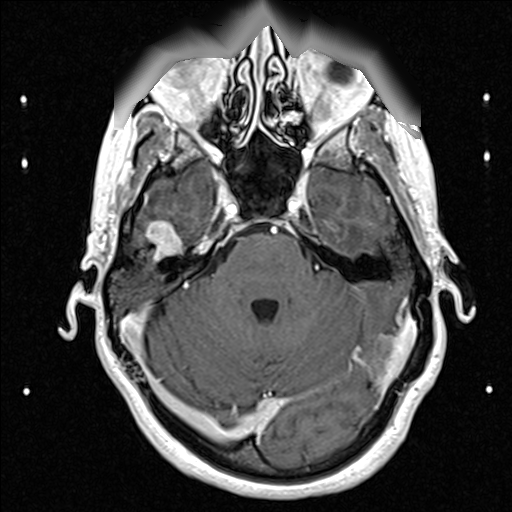
MRI through the posterior fossa, axial plane, 1.5 T. 57-year-old woman; planning study for stereotactic radiosurgery. Anterior is up and the patient's left is on the viewer's right.
Slice 38 of 120, T1-weighted with contrast (1.5 mm spacing, numbered from below).
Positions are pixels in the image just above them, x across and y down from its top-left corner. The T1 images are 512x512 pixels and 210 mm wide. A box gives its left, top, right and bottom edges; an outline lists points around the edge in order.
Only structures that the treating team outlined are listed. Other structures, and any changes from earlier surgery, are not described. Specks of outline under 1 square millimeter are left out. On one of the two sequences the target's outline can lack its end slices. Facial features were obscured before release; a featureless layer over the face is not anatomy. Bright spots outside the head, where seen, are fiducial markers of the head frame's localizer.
There is a right-sided vestibular schwannoma, outline [157, 262], [153, 259], [156, 244], [147, 238], [145, 233], [150, 222], [157, 221], [165, 221], [172, 225], [176, 235], [180, 238], [182, 243], [181, 249], [179, 253], [165, 256]. On this slice it is 17 mm along its longest axis and 15 mm across. The lesion enhances fairly homogeneously.
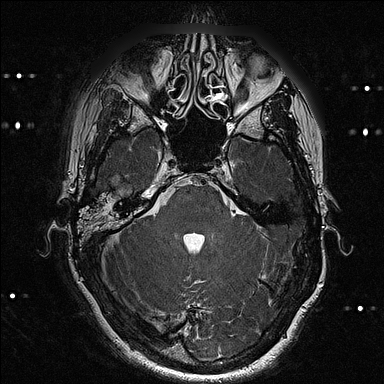
Thin-slice T2-weighted TSE image at about the same level (slice 12 of 20).
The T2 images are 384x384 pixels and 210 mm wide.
The tumor on this image: outline [132, 195], [118, 200], [116, 199], [113, 197], [114, 187], [109, 183], [108, 179], [111, 172], [116, 171], [121, 171], [126, 175], [129, 181], [134, 187]. On this slice it is 17 mm along its longest axis and 14 mm across. Compared with the bright fluid it appears gray.
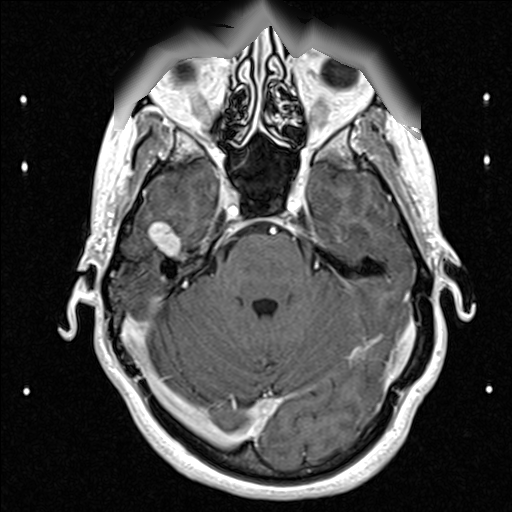
Slice 39 of 120, T1-weighted with contrast.
The tumor on this image: outline [174, 256], [168, 257], [158, 249], [157, 245], [150, 237], [148, 233], [149, 229], [154, 223], [157, 222], [167, 224], [171, 227], [175, 235], [180, 239], [179, 252]. On this slice it is 16 mm along its longest axis and 9.9 mm across. Enhancement is strong and mostly uniform.
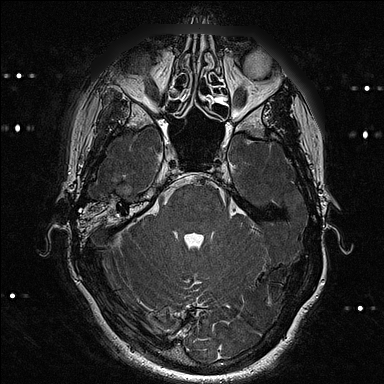
Thin-slice T2-weighted TSE image at about the same level (slice 13 of 20).
The tumor on this image: outline [130, 195], [126, 197], [122, 197], [117, 192], [110, 180], [110, 177], [114, 173], [116, 172], [124, 174], [126, 179], [132, 185], [132, 191]. On this slice it is 15 mm along its longest axis and 9.3 mm across. Its signal is lower than that of CSF on this sequence.
These levels pass through the upper part of the tumor, which is 14 mm tall in all.